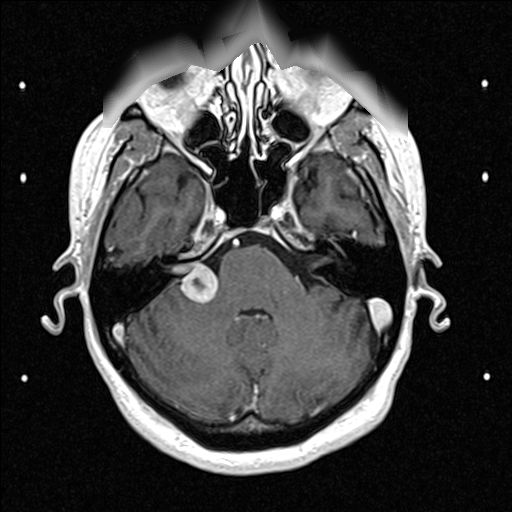
Axial MRI of the head at 1.5 T in a 48-year-old female patient, acquired for Gamma Knife radiosurgery planning. The patient's right is on the left of the image.
Contrast-enhanced T1-weighted 3D gradient-echo image, slice 36/120 from the bottom; slice spacing 1.5 mm.
FINDINGS:
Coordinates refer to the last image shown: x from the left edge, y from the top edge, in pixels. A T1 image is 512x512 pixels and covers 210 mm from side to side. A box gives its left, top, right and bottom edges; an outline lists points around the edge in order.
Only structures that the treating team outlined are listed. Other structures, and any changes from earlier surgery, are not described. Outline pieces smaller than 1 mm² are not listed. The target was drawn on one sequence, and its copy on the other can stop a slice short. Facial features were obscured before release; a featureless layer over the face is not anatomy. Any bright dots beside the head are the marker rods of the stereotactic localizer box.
Vestibular schwannoma (acoustic neuroma) on the right, outline [172,269], [177,265], [194,262], [201,263], [208,267], [219,281], [215,298], [206,303], [196,303], [189,299], [179,288], [186,277], [184,273], [173,272]. Longest in-plane diameter 21 mm, perpendicular width 15 mm. It enhances and is brighter than brain.
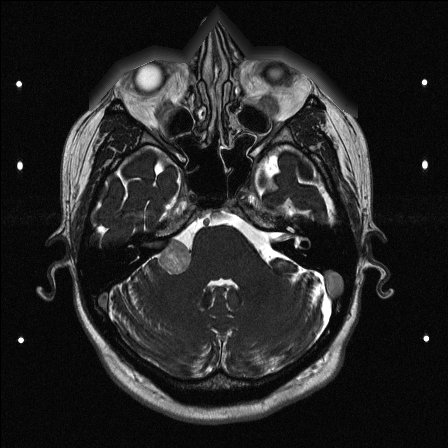
Nearly the same level, CISS, slice 34/80.
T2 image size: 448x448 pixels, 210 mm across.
Tumor: outline [188,270], [182,274], [174,275], [166,271], [158,261], [161,251], [161,249], [155,247], [156,244], [171,239], [177,240], [184,244], [192,255], [191,262]. Longest in-plane diameter 19 mm, perpendicular width 15 mm. It is darker than the cerebrospinal fluid.
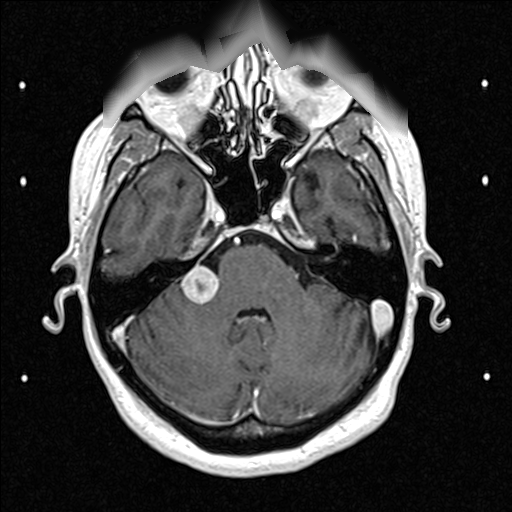
Slice 37 of 120, contrast-enhanced T1-weighted 3D gradient-echo.
Tumor: outline [199,305], [191,301], [186,297], [181,283], [183,278], [191,270], [201,266], [212,271], [218,277], [220,282], [219,289], [213,299], [204,304]. Longest in-plane diameter 16 mm, perpendicular width 16 mm.
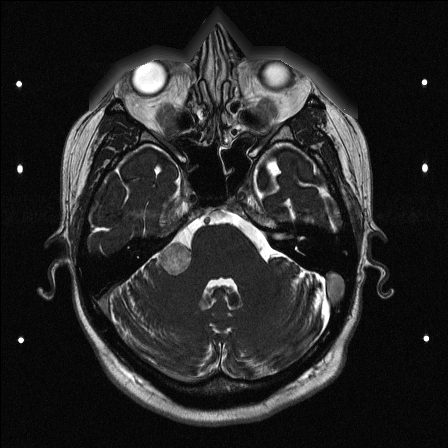
Nearly the same level, CISS, slice 35/80.
Tumor: outline [192,256], [191,262], [187,270], [175,276], [164,270], [159,262], [159,257], [160,253], [171,243], [175,242], [186,247]. Longest in-plane diameter 16 mm, perpendicular width 16 mm. Its signal is lower than that of CSF on this sequence.
Summary:
These levels pass through the middle part of the tumor, which is 14 mm tall in all.